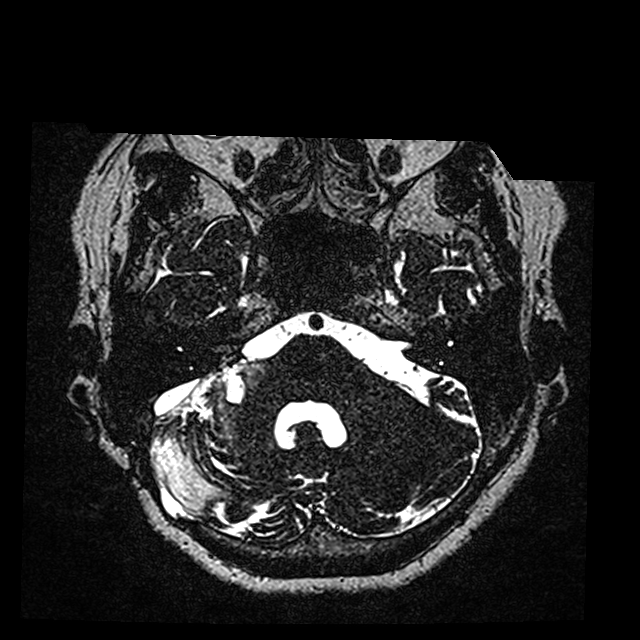
Axial MRI of the internal auditory canals at 1.5 T in a female patient, from routine clinical care. The patient's right is on the left of the image.
High-resolution T2-weighted (SPACE), slice 45 of 72 (counted upward, 0.6 mm apart).
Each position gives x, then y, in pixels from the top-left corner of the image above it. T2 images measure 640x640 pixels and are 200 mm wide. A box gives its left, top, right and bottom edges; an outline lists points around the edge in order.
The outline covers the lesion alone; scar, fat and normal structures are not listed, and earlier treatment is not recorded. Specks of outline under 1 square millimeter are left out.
On the patient's right side there is a vestibular schwannoma: outline (215 348), (216 352), (228 350), (230 352), (229 355), (226 356), (226 359), (229 361), (229 367), (233 367), (238 361), (240 361), (240 346), (234 346), (230 344), (222 344). Longest in-plane diameter 8.8 mm, perpendicular width 7.3 mm.
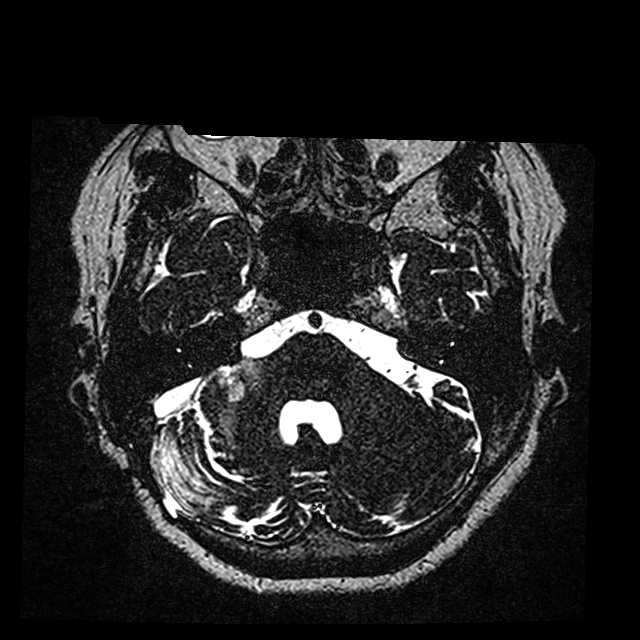
1.2 mm higher: slice 47/72.
Schwannoma, box {"x1": 229, "y1": 344, "x2": 241, "y2": 366}. Longest in-plane diameter 7.2 mm, perpendicular width 3.9 mm.
These levels pass through the middle part of the tumor, which is 10 mm tall in all.